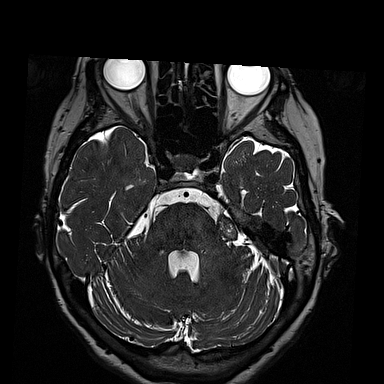
Axial 3 T MRI through the temporal bones and posterior fossa of a woman; standard radiological display.
Slice 45 of 60, high-resolution T2-weighted (SPACE) (0.5 mm spacing, numbered from below).
FINDINGS:
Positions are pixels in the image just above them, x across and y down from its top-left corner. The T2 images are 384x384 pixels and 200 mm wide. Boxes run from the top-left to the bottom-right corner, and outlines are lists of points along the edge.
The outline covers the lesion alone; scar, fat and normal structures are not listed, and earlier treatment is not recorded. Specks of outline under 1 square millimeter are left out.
There is a left-sided vestibular schwannoma, outline [220, 215], [218, 217], [219, 218], [219, 222], [218, 222], [218, 233], [219, 233], [219, 235], [227, 241], [237, 240], [237, 230], [235, 227], [235, 223], [233, 223], [231, 218], [229, 218], [227, 216], [224, 216], [224, 215]. It measures 16 x 10 mm on this slice (longest diameter and the width at right angles to it). Its signal is lower than that of CSF on this sequence.
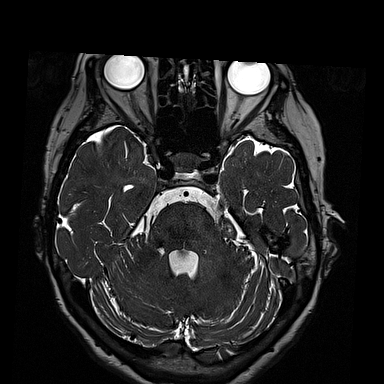
Slice 47 of 60.
The tumor on this image: outline [222, 218], [221, 219], [221, 228], [223, 231], [223, 235], [224, 236], [230, 236], [231, 238], [237, 237], [237, 230], [236, 230], [235, 226], [232, 224], [231, 220], [226, 219], [226, 218]. It measures 12 x 8 mm on this slice (longest diameter and the width at right angles to it).
Impression:
These levels pass through the upper part of a left vestibular schwannoma that spans 14 mm from bottom to top.